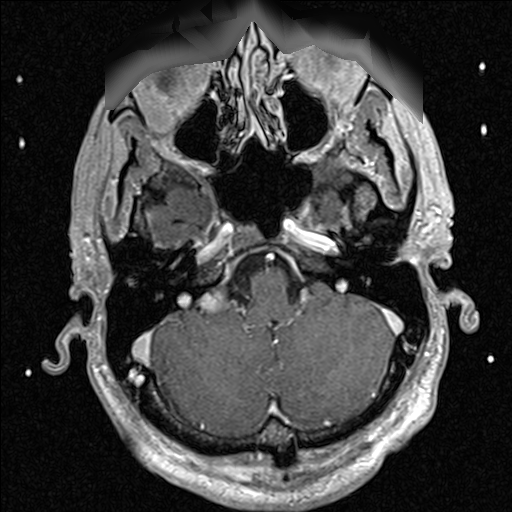
Stereotactic planning MRI (1.5 T), axial, 51-year-old male patient. Standard radiological display.
Contrast-enhanced T1-weighted 3D gradient-echo image, slice 39/120 from the bottom; slice spacing 1.5 mm.
FINDINGS:
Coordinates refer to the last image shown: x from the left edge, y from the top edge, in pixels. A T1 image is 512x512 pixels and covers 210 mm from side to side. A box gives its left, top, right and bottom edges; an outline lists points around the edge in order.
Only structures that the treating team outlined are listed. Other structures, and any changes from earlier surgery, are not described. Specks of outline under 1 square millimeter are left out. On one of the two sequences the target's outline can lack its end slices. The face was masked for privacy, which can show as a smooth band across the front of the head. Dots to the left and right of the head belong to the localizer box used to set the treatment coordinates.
There is a right-sided acoustic neuroma (vestibular schwannoma), box {"x1": 200, "y1": 293, "x2": 218, "y2": 311}. Longest in-plane diameter 7.8 mm, perpendicular width 7.4 mm. The lesion enhances. This slice clips the lower edge of the tumor.
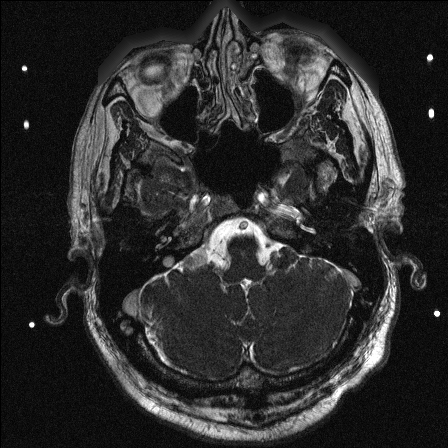
The matching CISS slice (26 of 80).
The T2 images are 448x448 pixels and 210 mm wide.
Tumor: box {"x1": 182, "y1": 255, "x2": 199, "y2": 272}. Longest in-plane diameter 8.1 mm, perpendicular width 7.7 mm. It is darker than the cerebrospinal fluid.
Cochlea on the right, 2 parts, box {"x1": 161, "y1": 236, "x2": 167, "y2": 242}; box {"x1": 169, "y1": 237, "x2": 171, "y2": 240}.
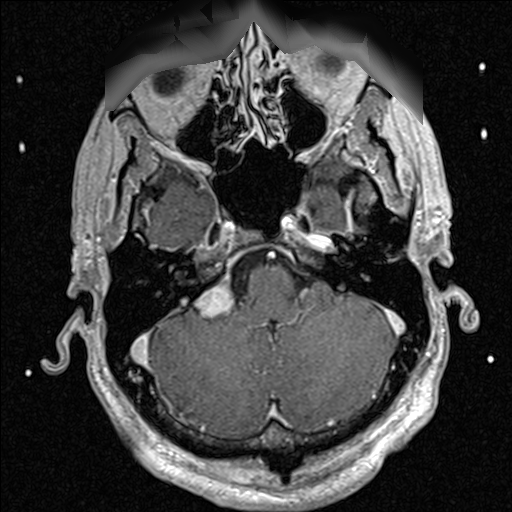
Contrast-enhanced T1-weighted 3D gradient-echo, one slice higher (40/120).
Tumor: box {"x1": 194, "y1": 284, "x2": 233, "y2": 318}. Longest in-plane diameter 16 mm, perpendicular width 13 mm. Enhancement is strong and mostly uniform.
Cochlea on the right, 2 parts, box {"x1": 174, "y1": 270, "x2": 181, "y2": 280}; box {"x1": 185, "y1": 270, "x2": 188, "y2": 276}.
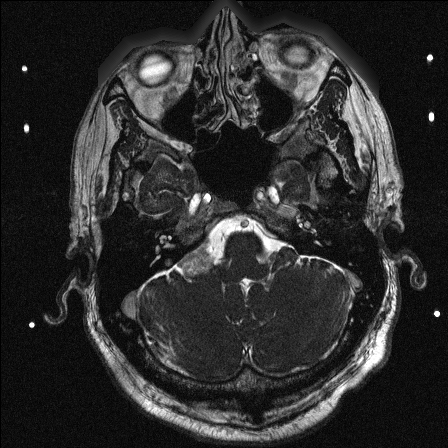
The matching CISS slice (27 of 80).
Tumor: box {"x1": 177, "y1": 247, "x2": 212, "y2": 277}. Longest in-plane diameter 16 mm, perpendicular width 14 mm. It is darker than the cerebrospinal fluid.
Cochlea on the right, box {"x1": 160, "y1": 235, "x2": 172, "y2": 244}.
Impression:
These levels pass through the lower part of a right acoustic neuroma (vestibular schwannoma) that spans 18 mm from bottom to top.
The shortest distance from the tumor to the cochlea, over all slices, is 2.6 mm.